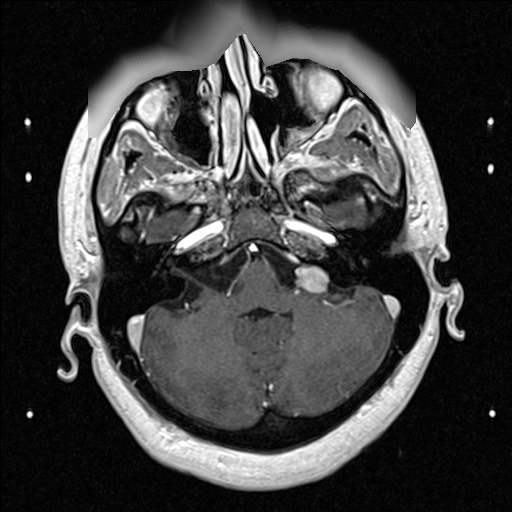
39-year-old female patient. Axial 1.5 T MRI through the skull base and posterior fossa, done to plan Gamma Knife treatment; right side of the patient on the left.
T1-weighted with contrast, slice 34 of 120 (counted upward, 1.5 mm apart).
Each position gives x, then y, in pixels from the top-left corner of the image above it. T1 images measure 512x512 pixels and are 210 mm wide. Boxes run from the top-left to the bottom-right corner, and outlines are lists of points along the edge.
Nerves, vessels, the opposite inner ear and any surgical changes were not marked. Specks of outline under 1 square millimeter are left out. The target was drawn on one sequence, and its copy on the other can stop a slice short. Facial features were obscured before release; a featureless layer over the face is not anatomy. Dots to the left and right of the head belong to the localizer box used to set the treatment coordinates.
On the patient's left side there is a vestibular schwannoma: box {"x1": 295, "y1": 266, "x2": 329, "y2": 293}. On this slice it is 15 mm along its longest axis and 11 mm across. Enhancement is strong and mostly uniform.
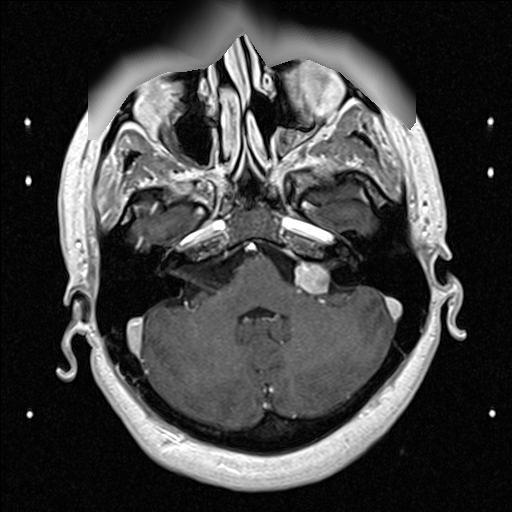
Next slice up, T1-weighted with contrast (35 of 120).
Schwannoma, box {"x1": 295, "y1": 262, "x2": 329, "y2": 295}. On this slice it is 16 mm along its longest axis and 12 mm across. The lesion enhances.
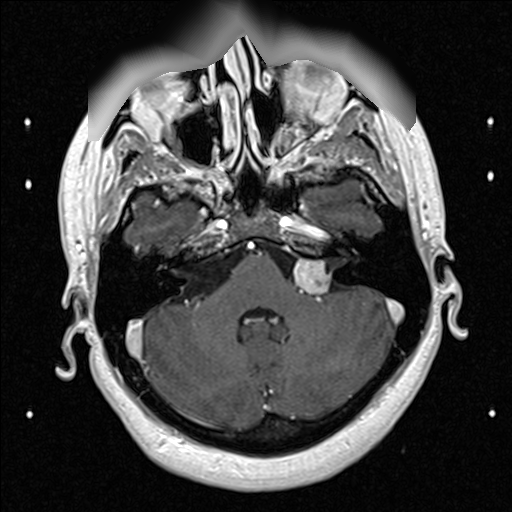
Next slice up, T1-weighted with contrast (36 of 120).
Schwannoma, box {"x1": 293, "y1": 260, "x2": 330, "y2": 294}. On this slice it is 17 mm along its longest axis and 15 mm across.
These levels pass through the lower part of the tumor, which is 16 mm tall in all.